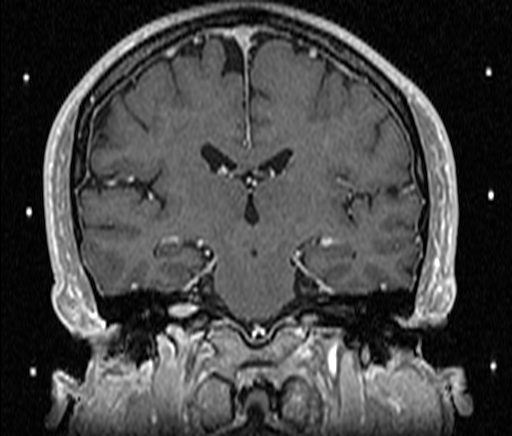
69-year-old man. Coronal views rebuilt from the axial 3D planning MRI (1.5 T), patient's right on the left.
Post-gadolinium T1-weighted, coronal plane.
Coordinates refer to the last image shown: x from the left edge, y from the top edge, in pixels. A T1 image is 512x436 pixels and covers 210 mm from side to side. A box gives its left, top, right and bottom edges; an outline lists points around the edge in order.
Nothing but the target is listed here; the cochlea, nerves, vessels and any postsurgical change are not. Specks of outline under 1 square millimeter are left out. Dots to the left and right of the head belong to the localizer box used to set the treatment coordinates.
Right vestibular schwannoma: box {"left": 169, "top": 302, "right": 199, "bottom": 317}. It measures 12 mm from side to side and 6.2 mm from top to bottom in this plane. The lesion enhances.
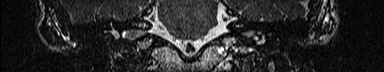
Thin-slice T2-weighted TSE, same coronal plane.
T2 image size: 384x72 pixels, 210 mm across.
Tumor: box {"left": 124, "top": 29, "right": 146, "bottom": 40}. It measures 12 mm from side to side and 6 mm from top to bottom in this plane. Compared with the bright fluid it appears gray.
Overall extent on T1: 13 mm transverse, 8.2 mm anteroposterior, 6 mm craniocaudal. Volume 0.29 cm³.